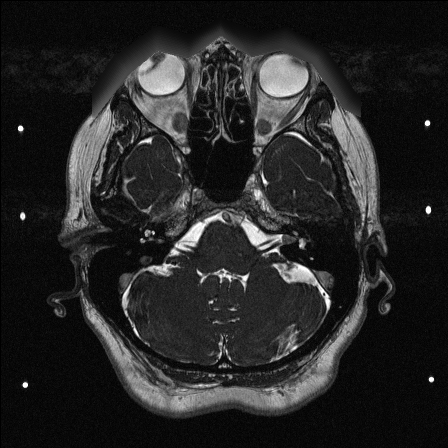
56-year-old female patient. Axial 1.5 T MRI through the skull base and posterior fossa, done to plan Gamma Knife treatment; right side of the patient on the left.
Thin-slice T2-weighted CISS image, slice 34/80 from the bottom; slice spacing 1 mm.
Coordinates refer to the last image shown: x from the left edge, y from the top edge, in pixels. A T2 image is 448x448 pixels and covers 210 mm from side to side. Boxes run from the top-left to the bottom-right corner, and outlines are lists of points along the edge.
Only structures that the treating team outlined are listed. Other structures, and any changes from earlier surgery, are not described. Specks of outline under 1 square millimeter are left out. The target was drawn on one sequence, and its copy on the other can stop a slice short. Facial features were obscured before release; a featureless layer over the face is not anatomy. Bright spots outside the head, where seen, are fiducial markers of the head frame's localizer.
There is a left-sided vestibular schwannoma, outline (297,240), (296,242), (287,245), (282,244), (282,236), (283,234), (291,236). On this slice it is 7.4 mm along its longest axis and 5.3 mm across.
Left cochlea: box (x1=294 y1=232 x2=297 y2=235).
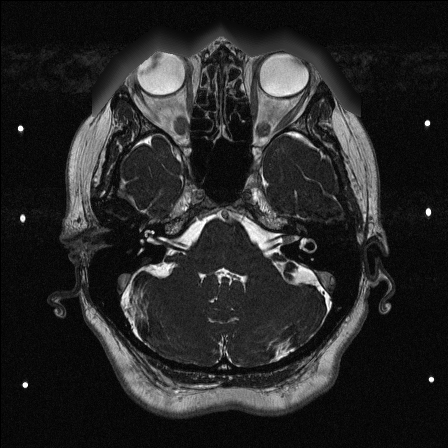
Slice 35 of 80, thin-slice T2-weighted CISS.
The tumor on this image: outline (295,241), (291,244), (282,245), (281,235), (283,235), (291,235), (295,238). On this slice it is 6.9 mm along its longest axis and 5.7 mm across.
These levels pass through the middle part of the tumor, which is 6 mm tall in all.
Over all slices, the tumor's outline comes within 1 mm of the cochlea's.